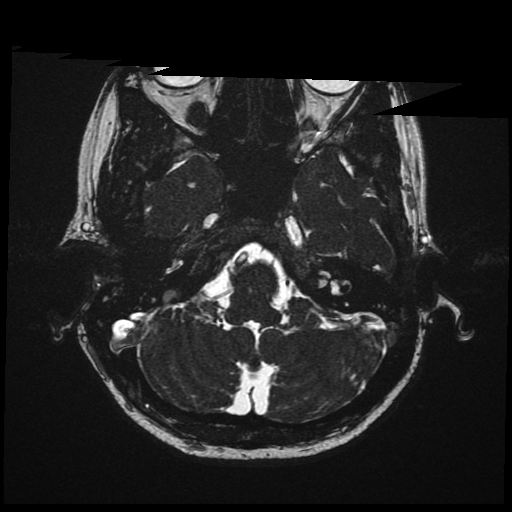
Routine MRI of the internal auditory meatuses and cerebellopontine angles, axial plane, 1.5 T, woman. The patient's left is on the viewer's right.
Heavily T2-weighted 3D FIESTA, slice 30 of 64 (counted upward, 0.5 mm apart).
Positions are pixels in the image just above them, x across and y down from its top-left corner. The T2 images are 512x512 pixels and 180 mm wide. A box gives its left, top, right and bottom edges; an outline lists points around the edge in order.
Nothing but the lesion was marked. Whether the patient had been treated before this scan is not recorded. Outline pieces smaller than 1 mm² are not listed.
There is a left-sided vestibular schwannoma (acoustic neuroma), box {"x1": 310, "y1": 280, "x2": 318, "y2": 287}. It measures 3.5 x 3.1 mm on this slice (longest diameter and the width at right angles to it). This slice clips the lower edge of the tumor.
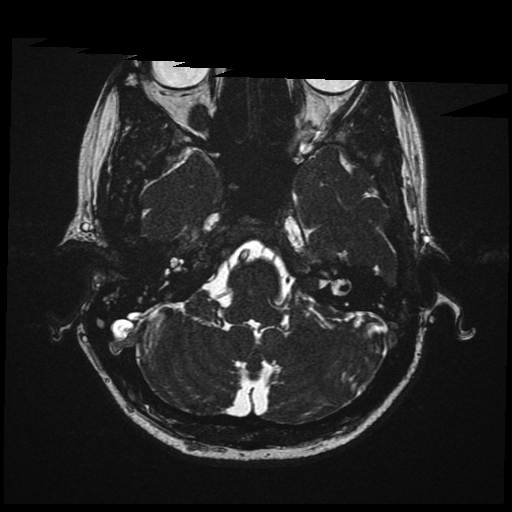
1 mm higher: slice 32/64.
Schwannoma, box {"x1": 294, "y1": 277, "x2": 319, "y2": 295}. It measures 9.4 x 7.2 mm on this slice (longest diameter and the width at right angles to it). Its signal is lower than that of CSF on this sequence.
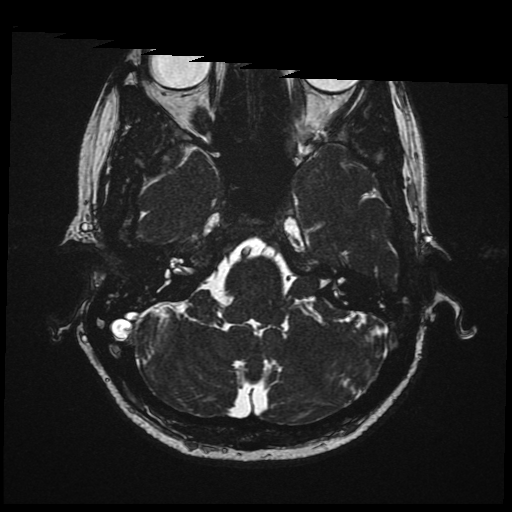
1 mm higher: slice 34/64.
Schwannoma, box {"x1": 290, "y1": 276, "x2": 320, "y2": 300}. It measures 12 x 7.9 mm on this slice (longest diameter and the width at right angles to it).
These levels pass through the lower part of a left vestibular schwannoma (acoustic neuroma) that spans 6.5 mm from bottom to top.